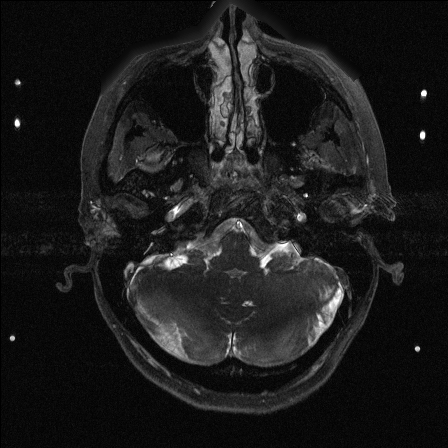
MRI through the posterior fossa, axial plane, 1.5 T. 54-year-old female patient; planning study for stereotactic radiosurgery. Anterior is up and the patient's left is on the viewer's right.
Slice 4 of 80, high-resolution T2-weighted (CISS) (1.5 mm spacing, numbered from below).
FINDINGS:
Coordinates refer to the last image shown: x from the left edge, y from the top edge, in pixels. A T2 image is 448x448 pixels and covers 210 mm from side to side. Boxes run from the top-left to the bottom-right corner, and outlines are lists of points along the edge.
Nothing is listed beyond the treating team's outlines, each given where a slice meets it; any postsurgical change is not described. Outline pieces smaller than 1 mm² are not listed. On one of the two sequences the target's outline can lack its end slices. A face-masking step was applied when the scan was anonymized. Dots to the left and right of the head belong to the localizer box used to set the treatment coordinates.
Right cochlea: box left=152, top=227, right=164, bottom=234.
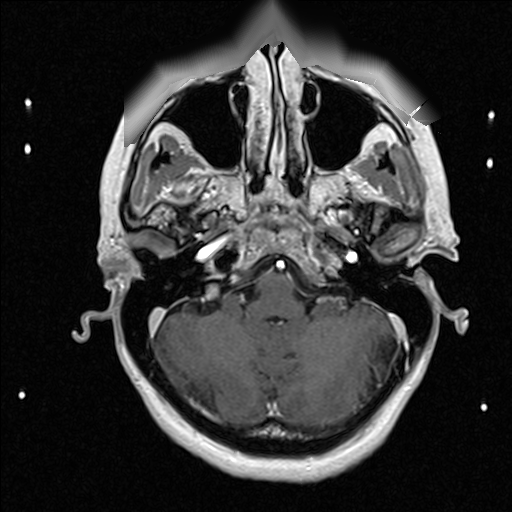
Nearly the same level, contrast-enhanced T1-weighted 3D gradient-echo, slice 27/120.
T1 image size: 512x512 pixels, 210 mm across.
There is a right-sided vestibular schwannoma, box left=205, top=286, right=218, bottom=300. On this slice it is 7.1 mm along its longest axis and 3.9 mm across. It is bright after contrast. This is the lowest slice with a tumor outline.
Right cochlea: 2 parts, box left=182, top=268, right=195, bottom=276; box left=181, top=270, right=189, bottom=274.
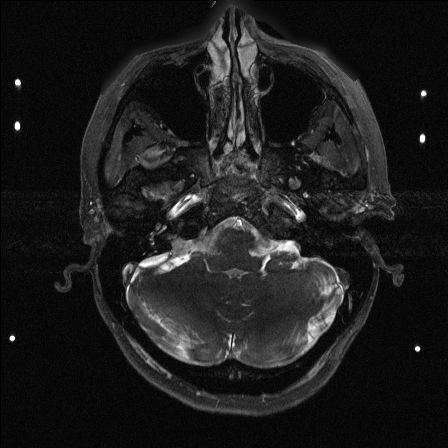
Next slice up, high-resolution T2-weighted (CISS) (5 of 80).
Tumor: outline [183, 239], [189, 243], [189, 253], [178, 257], [174, 256], [172, 250], [172, 243], [174, 240], [176, 239]. On this slice it is 9.2 mm along its longest axis and 9.1 mm across. Its signal is lower than that of CSF on this sequence.
Right cochlea: 2 parts, box left=157, top=225, right=167, bottom=234; box left=156, top=223, right=161, bottom=230.
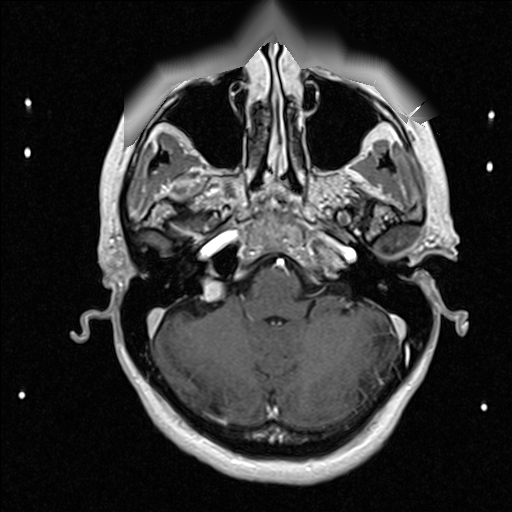
Nearly the same level, contrast-enhanced T1-weighted 3D gradient-echo, slice 28/120.
Tumor: outline [217, 281], [223, 287], [223, 297], [211, 302], [206, 301], [204, 294], [203, 286], [205, 283], [213, 280]. On this slice it is 9.4 mm along its longest axis and 9.3 mm across. It enhances strongly and fairly evenly.
Right cochlea: 2 parts, box left=187, top=265, right=198, bottom=276; box left=185, top=264, right=191, bottom=271.
Impression:
These levels pass through the lower part of a right vestibular schwannoma that spans 10 mm from bottom to top.
The shortest distance from the tumor to the cochlea, over all slices, is 4.2 mm.